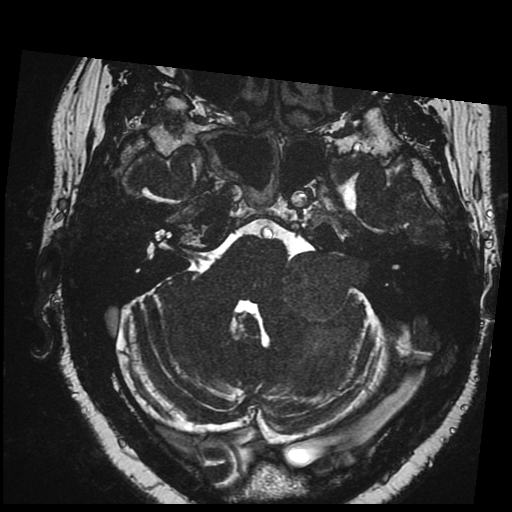
Axial 1.5 T MRI through the temporal bones and posterior fossa of a male patient; standard radiological display.
High-resolution T2-weighted (FIESTA) image, slice 36/64 from the bottom; slice spacing 0.5 mm.
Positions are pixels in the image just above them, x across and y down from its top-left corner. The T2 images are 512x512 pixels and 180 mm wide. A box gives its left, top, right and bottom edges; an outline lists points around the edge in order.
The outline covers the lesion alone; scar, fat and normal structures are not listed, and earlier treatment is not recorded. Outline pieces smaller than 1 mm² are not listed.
There is a left-sided vestibular schwannoma, outline [293, 257], [282, 275], [282, 297], [290, 309], [310, 320], [330, 319], [339, 312], [352, 286], [365, 287], [369, 283], [371, 264], [367, 260], [315, 252]. Longest in-plane diameter 33 mm, perpendicular width 25 mm. It is darker than the cerebrospinal fluid.
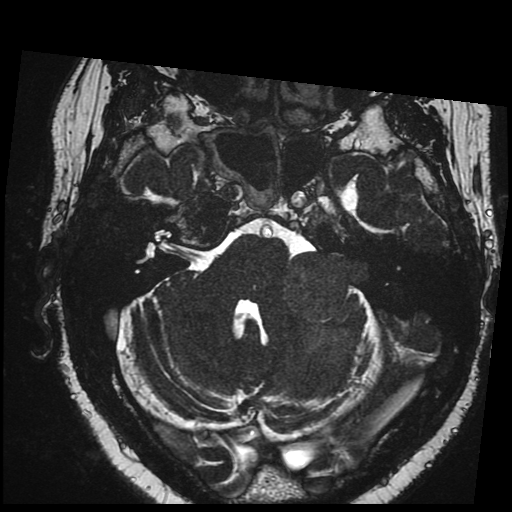
Slice 38 of 64, 1 mm higher.
Schwannoma, outline [300, 253], [293, 257], [284, 271], [284, 302], [300, 320], [330, 320], [344, 303], [350, 285], [360, 285], [369, 278], [369, 266], [336, 255], [323, 256], [315, 251]. Longest in-plane diameter 32 mm, perpendicular width 26 mm. It is darker than the cerebrospinal fluid.
These levels pass through the middle part of a left vestibular schwannoma that spans 26 mm from bottom to top.